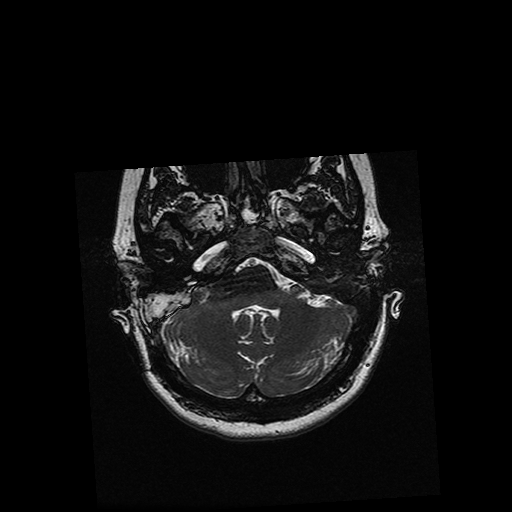
Axial MRI of the internal auditory canals at 1.5 T in a woman, from routine clinical care. The patient's right is on the left of the image.
FIESTA image, slice 63/164 from the bottom; slice spacing 0.4 mm.
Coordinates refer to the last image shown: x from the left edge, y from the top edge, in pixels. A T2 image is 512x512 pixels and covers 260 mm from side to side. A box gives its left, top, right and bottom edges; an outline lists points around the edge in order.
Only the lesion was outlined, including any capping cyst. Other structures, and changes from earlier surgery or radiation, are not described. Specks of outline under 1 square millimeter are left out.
Right vestibular schwannoma: box left=213, top=281, right=225, bottom=293. Longest in-plane diameter 7.8 mm, perpendicular width 5.4 mm. Compared with the bright fluid it appears gray.
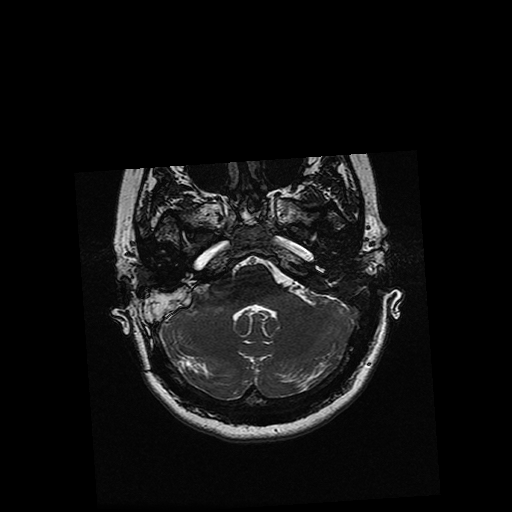
Slice 66 of 164, 1.2 mm higher.
Tumor: box left=210, top=274, right=233, bottom=292. Longest in-plane diameter 14 mm, perpendicular width 8.3 mm. Compared with the bright fluid it appears gray.
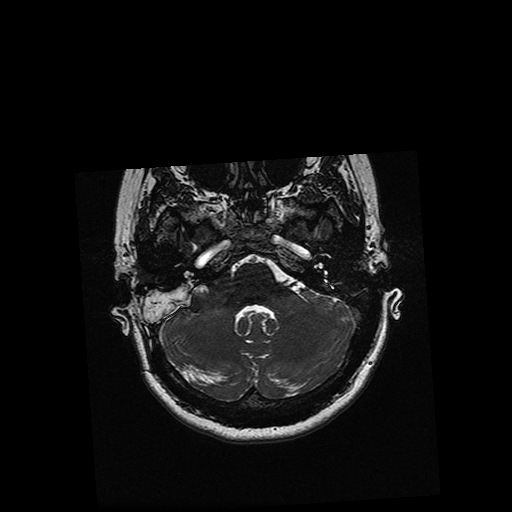
Slice 69 of 164, 1.2 mm higher.
Tumor: box left=209, top=271, right=232, bottom=292. Longest in-plane diameter 15 mm, perpendicular width 8.9 mm. Its signal is lower than that of CSF on this sequence.
These levels pass through the lower part of the tumor, which is 15 mm tall in all.